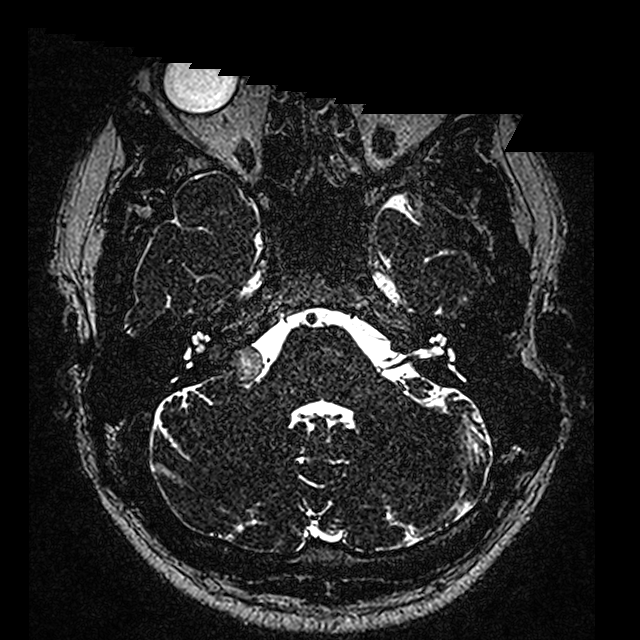
Routine MRI of the internal auditory meatuses and cerebellopontine angles, axial plane, 1.5 T, male patient. The patient's left is on the viewer's right.
Slice 34 of 72, T2-weighted 3D SPACE (0.6 mm spacing, numbered from below).
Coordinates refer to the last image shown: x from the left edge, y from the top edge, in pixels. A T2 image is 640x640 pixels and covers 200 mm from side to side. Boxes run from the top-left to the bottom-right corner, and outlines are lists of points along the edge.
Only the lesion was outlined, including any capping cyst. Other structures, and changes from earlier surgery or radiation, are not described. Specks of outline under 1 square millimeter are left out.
There is a right-sided vestibular schwannoma, outline (208 354), (208 366), (229 367), (232 372), (232 377), (234 377), (235 381), (239 384), (251 384), (263 372), (261 353), (256 348), (245 347), (236 350), (234 348), (212 347). Longest in-plane diameter 18 mm, perpendicular width 12 mm. It is darker than the cerebrospinal fluid.
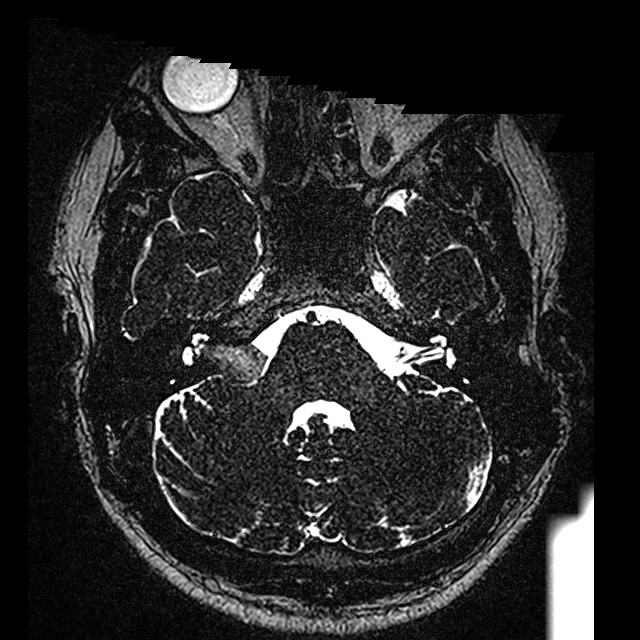
Slice 36 of 72.
Schwannoma, outline (204 349), (204 354), (214 361), (224 376), (234 384), (252 385), (264 372), (268 362), (268 354), (254 345), (228 345), (224 342), (210 341). Longest in-plane diameter 20 mm, perpendicular width 13 mm. Compared with the bright fluid it appears gray.
These levels pass through the middle part of a right vestibular schwannoma that spans 11 mm from bottom to top.